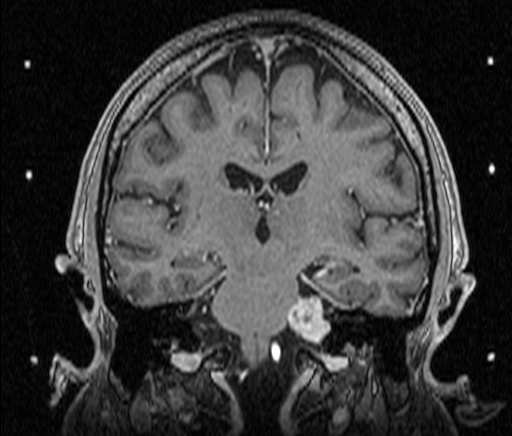
Coronal reformats of a 1.5 T MRI of the head in a 60-year-old man, acquired in the axial plane for Gamma Knife radiosurgery planning. The head is up and the patient's right is on the left of the image.
Contrast-enhanced T1-weighted, coronal plane 1 of 3, front to back.
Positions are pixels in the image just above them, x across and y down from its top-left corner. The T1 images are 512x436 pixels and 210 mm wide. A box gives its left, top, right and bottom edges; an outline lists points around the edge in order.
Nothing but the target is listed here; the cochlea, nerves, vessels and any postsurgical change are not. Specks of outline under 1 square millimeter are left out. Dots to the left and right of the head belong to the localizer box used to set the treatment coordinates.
Left vestibular schwannoma: box left=287, top=296, right=330, bottom=342. It measures 18 mm from side to side and 19 mm from top to bottom in this plane. It enhances and is brighter than brain.
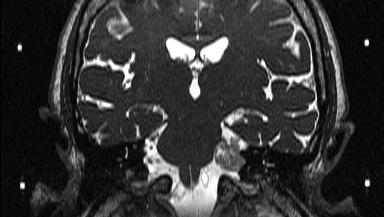
High-resolution T2-weighted (CISS), same coronal plane.
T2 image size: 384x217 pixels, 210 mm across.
The tumor on this image: box left=213, top=138, right=245, bottom=173. It measures 18 mm from side to side and 19 mm from top to bottom in this plane.
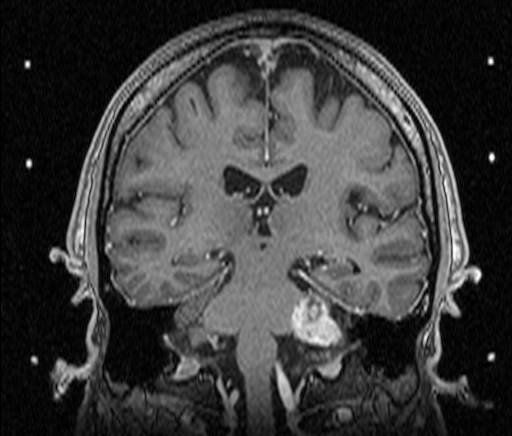
Contrast-enhanced T1-weighted, coronal plane 2 of 3, front to back.
The tumor on this image: box left=291, top=295, right=339, bottom=346. It measures 20 mm from side to side and 21 mm from top to bottom in this plane.
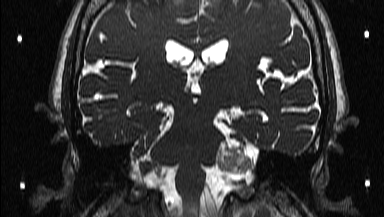
High-resolution T2-weighted (CISS), same coronal plane.
The tumor on this image: box left=216, top=137, right=252, bottom=176. It measures 20 mm from side to side and 21 mm from top to bottom in this plane.
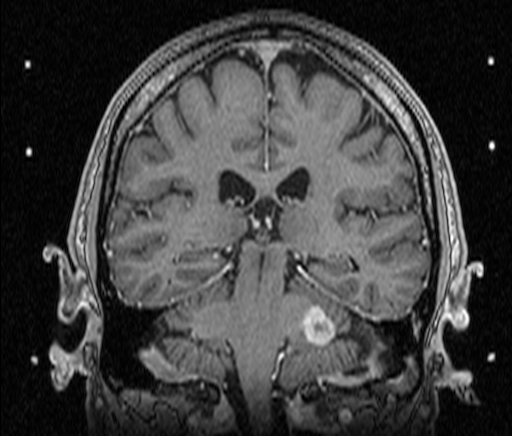
Contrast-enhanced T1-weighted, coronal plane 3 of 3, front to back.
The tumor on this image: box left=301, top=306, right=335, bottom=346. It measures 14 mm from side to side and 16 mm from top to bottom in this plane.
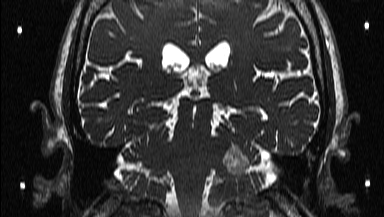
High-resolution T2-weighted (CISS), same coronal plane.
The tumor on this image: box left=224, top=146, right=249, bottom=175. It measures 14 mm from side to side and 16 mm from top to bottom in this plane. Its signal is lower than that of CSF on this sequence.
From the outlines on all axial T1 slices, the tumor spans 24 mm from side to side, 20 mm from front to back and 21 mm from bottom to top; its volume is 3.4 cm³.